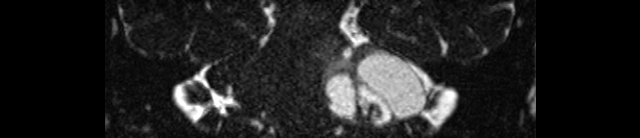
Routine clinical MRI of the inner ear region (coronal, 1.5 T), male patient; right side of the patient on the left. The slices were reformatted from a 3D acquisition.
Slice 58 of 100, high-resolution T2-weighted (SPACE) (0.4 mm spacing, numbered from anterior to posterior).
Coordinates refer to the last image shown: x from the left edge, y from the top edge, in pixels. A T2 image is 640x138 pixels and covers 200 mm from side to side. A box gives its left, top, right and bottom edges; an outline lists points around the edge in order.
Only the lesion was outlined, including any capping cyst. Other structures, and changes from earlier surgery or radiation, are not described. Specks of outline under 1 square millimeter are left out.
On the patient's left side there is a vestibular schwannoma: outline [325,60], [329,68], [321,90], [326,94], [330,118], [348,127], [381,130], [405,124], [412,117], [423,117], [425,86], [405,56], [386,48], [344,46]. It measures 35 x 28 mm on this slice (longest diameter and the width at right angles to it).
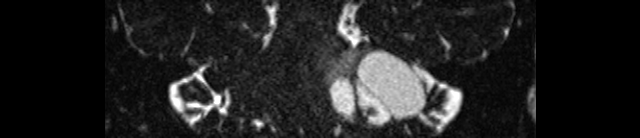
Slice 61 of 100, 1.2 mm further back.
Schwannoma, outline [325,60], [329,68], [322,88], [331,104], [332,117], [345,126], [384,129], [423,113], [426,87], [405,56], [386,48], [346,46]. It measures 35 x 28 mm on this slice (longest diameter and the width at right angles to it).
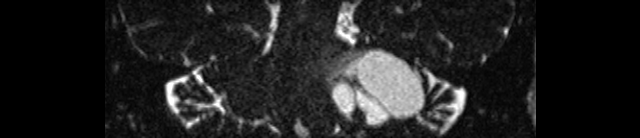
Slice 64 of 100, 1.2 mm further back.
Schwannoma, outline [327,60], [331,68], [326,71], [324,89], [330,95], [336,118], [346,127], [379,129], [407,122], [422,113], [427,96], [423,76], [418,75], [405,57], [385,48], [342,48]. It measures 34 x 28 mm on this slice (longest diameter and the width at right angles to it).
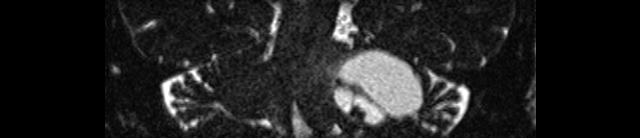
Slice 67 of 100, 1.2 mm further back.
Schwannoma, outline [331,62], [333,67], [328,70], [326,89], [345,126], [394,125], [420,113], [425,101], [423,77], [405,57], [383,48], [344,48]. It measures 32 x 28 mm on this slice (longest diameter and the width at right angles to it).
These levels pass through the middle part of the tumor, which measures 34 mm from front to back in all.